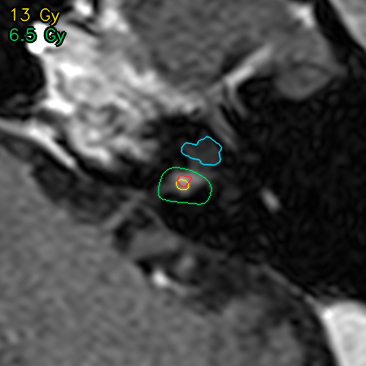
Close-up axial MR images (50 mm field) with the lines of a single-session Gamma Knife plan; 54-year-old female patient, patient's left on the viewer's right.
Post-gadolinium T1-weighted, lower part of the target.
FINDINGS:
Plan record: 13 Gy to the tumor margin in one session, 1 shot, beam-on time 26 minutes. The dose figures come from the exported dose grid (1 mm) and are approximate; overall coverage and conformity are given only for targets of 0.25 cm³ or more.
Red: the target, a left vestibular schwannoma (acoustic neuroma). Yellow: the 13 Gy prescription isodose line. Green: the 6.5 Gy line, half the prescription. Cyan: the left cochlea. The prescription line covers about 46% of the target on this slice. The cochlea lies outside the 6.5 Gy line on this slice.
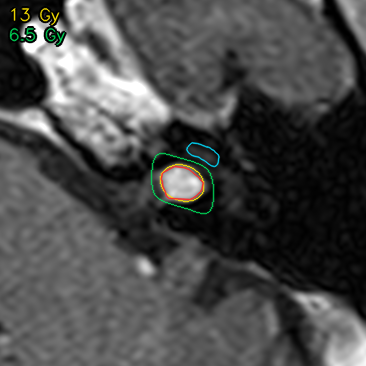
Post-gadolinium T1-weighted, largest cross-section of the target.
Here practically all of the target lies within the prescription isodose. The cochlea lies outside the 6.5 Gy line on this slice.
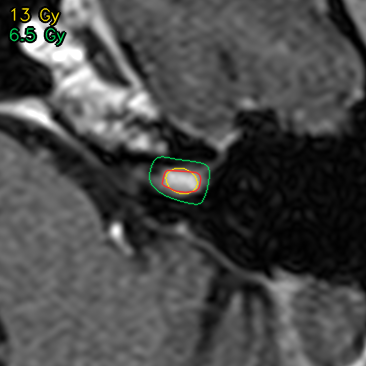
Post-gadolinium T1-weighted, upper part of the target.
The prescription line covers about 84% of the target on this slice.
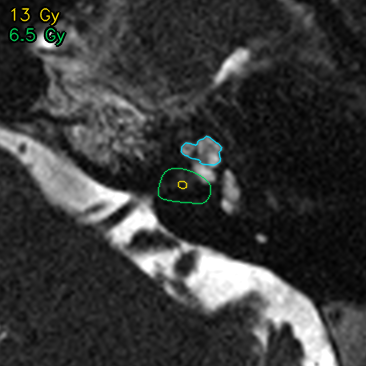
Heavily T2-weighted 3D CISS, level of the cochlea.
The cochlea lies outside the 6.5 Gy line on this slice.
Summary:
Target 0.07 cm³, highest grid dose ~22 Gy.
Over all its slices, the cochlea receives a mean dose of about 1.3 Gy and a maximum of about 4.5 Gy.